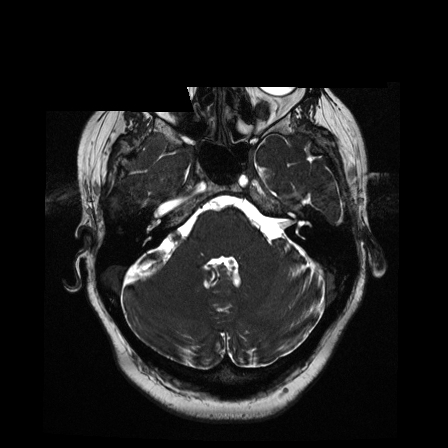
Routine clinical MRI of the inner ear region (axial, 1.5 T), woman; right side of the patient on the left. The slices are somewhat oblique; heights and depths follow the stack.
Thin-slice T2-weighted CISS image, slice 15/80 from the bottom; slice spacing 1.5 mm.
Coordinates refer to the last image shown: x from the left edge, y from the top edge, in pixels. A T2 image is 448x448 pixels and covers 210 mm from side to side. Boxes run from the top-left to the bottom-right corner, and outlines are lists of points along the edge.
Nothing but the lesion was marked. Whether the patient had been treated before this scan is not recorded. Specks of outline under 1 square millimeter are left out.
Right vestibular schwannoma (acoustic neuroma): box {"x1": 171, "y1": 231, "x2": 181, "y2": 241}. Longest in-plane diameter 5.4 mm, perpendicular width 5.1 mm. This is the lowest slice with a tumor outline.
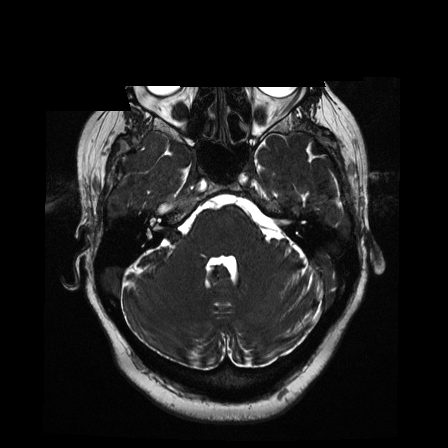
1.5 mm higher: slice 16/80.
Schwannoma, box {"x1": 161, "y1": 227, "x2": 182, "y2": 245}. Longest in-plane diameter 10 mm, perpendicular width 8.4 mm. Its signal is lower than that of CSF on this sequence.
These levels pass through the lower part of a right vestibular schwannoma (acoustic neuroma) that spans 9 mm from bottom to top.